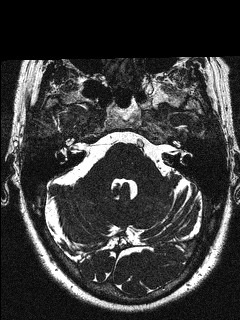
Routine MRI of the internal auditory meatuses and cerebellopontine angles, axial plane, 1.5 T, woman. The patient's left is on the viewer's right.
CISS, slice 26 of 52 (counted upward, 0.6 mm apart).
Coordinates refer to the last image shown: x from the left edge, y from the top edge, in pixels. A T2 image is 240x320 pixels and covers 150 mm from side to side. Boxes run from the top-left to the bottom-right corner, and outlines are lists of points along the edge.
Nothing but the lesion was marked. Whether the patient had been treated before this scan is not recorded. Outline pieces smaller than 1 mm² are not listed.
Right vestibular schwannoma (acoustic neuroma): box (x1=70 y1=146 x2=74 y2=151). On this slice it is 3.3 mm along its longest axis and 2.5 mm across. The tumor's outline begins on this slice and continues upward.
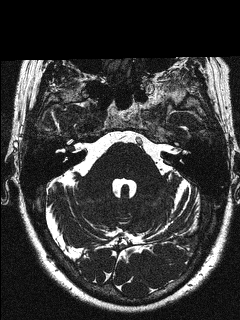
1.2 mm higher: slice 28/52.
The tumor on this image: box (x1=68 y1=146 x2=76 y2=152). On this slice it is 5.5 mm along its longest axis and 4.1 mm across.
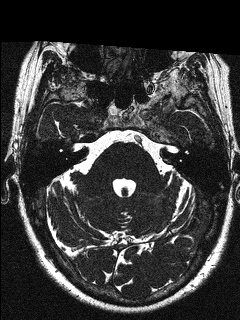
1.2 mm higher: slice 30/52.
The tumor on this image: box (x1=69 y1=144 x2=75 y2=151). On this slice it is 4.7 mm along its longest axis and 3.7 mm across. This slice clips the upper edge of the tumor.
The tumor is at its widest on slice 28: 5.5 x 4.1 mm. Over all slices it is 3 mm tall, with a volume of 0.03 cm³.